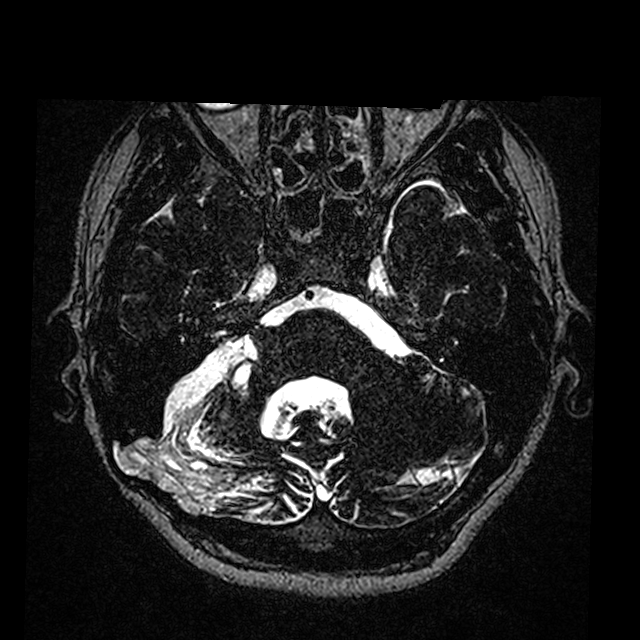
Axial MRI of the internal auditory canals at 1.5 T in a man, from routine clinical care. The patient's right is on the left of the image.
T2-weighted 3D SPACE, slice 39 of 72 (counted upward, 0.6 mm apart).
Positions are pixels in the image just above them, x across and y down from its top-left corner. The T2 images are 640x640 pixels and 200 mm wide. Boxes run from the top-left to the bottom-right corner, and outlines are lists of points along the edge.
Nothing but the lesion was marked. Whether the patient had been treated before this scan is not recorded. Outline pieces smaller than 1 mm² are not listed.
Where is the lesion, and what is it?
Vestibular schwannoma on the right, outline (225 327), (228 332), (228 337), (234 337), (236 335), (241 336), (243 334), (253 335), (256 346), (263 352), (269 352), (275 348), (279 341), (279 330), (262 325), (258 319), (245 320), (238 324), (231 324). It measures 17 x 9.5 mm on this slice (longest diameter and the width at right angles to it). Its signal is lower than that of CSF on this sequence.
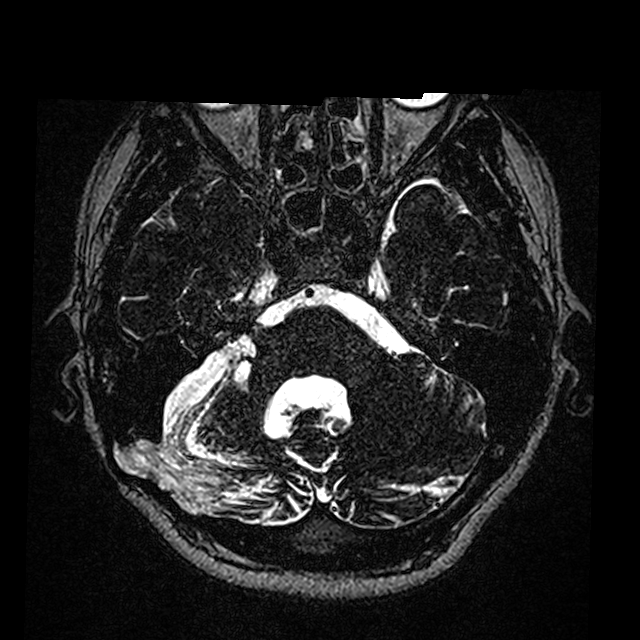
1.2 mm higher: slice 41/72.
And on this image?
Tumor: outline (231 329), (231 332), (234 335), (246 334), (246 333), (252 334), (254 341), (258 345), (267 345), (272 340), (268 331), (266 331), (264 328), (260 327), (259 324), (254 320), (242 319), (239 321), (238 324), (236 324). It measures 13 x 7.2 mm on this slice (longest diameter and the width at right angles to it). Its signal is lower than that of CSF on this sequence.
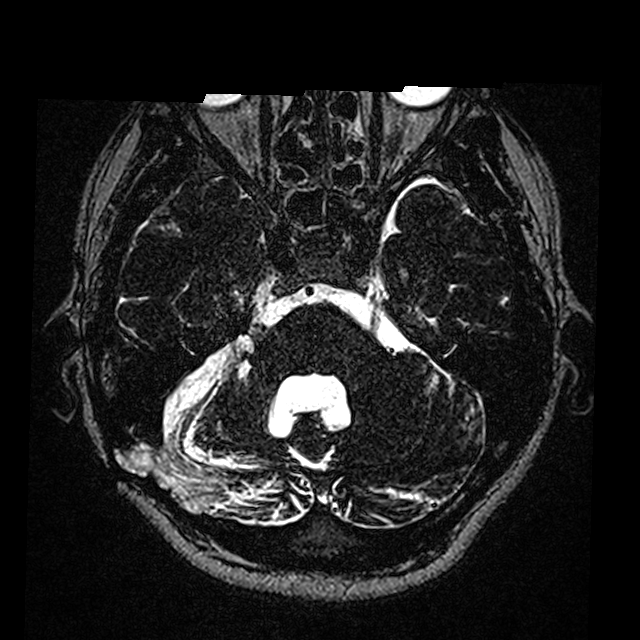
1.2 mm higher: slice 43/72.
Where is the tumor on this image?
Tumor: box {"x1": 253, "y1": 330, "x2": 268, "y2": 343}. It measures 5 x 4.4 mm on this slice (longest diameter and the width at right angles to it).
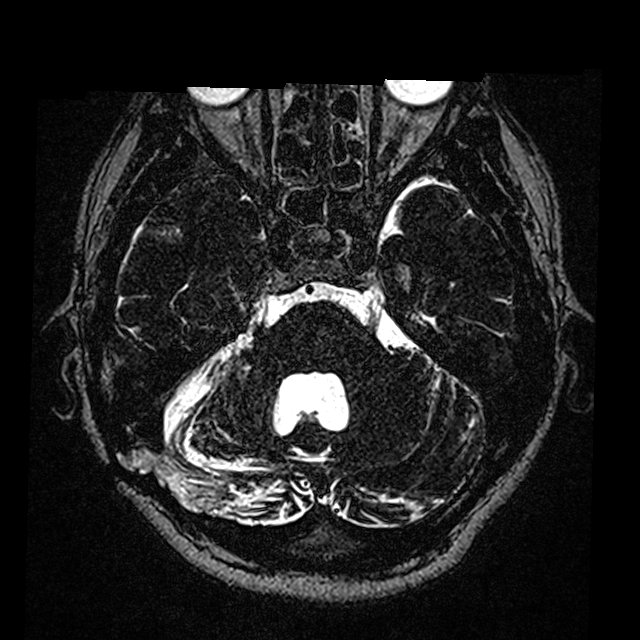
1.2 mm higher: slice 45/72.
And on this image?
Tumor: box {"x1": 254, "y1": 326, "x2": 268, "y2": 341}. It measures 5 x 4.8 mm on this slice (longest diameter and the width at right angles to it). This slice clips the upper edge of the tumor.
These levels pass through the upper part of the tumor, which is 13 mm tall in all.